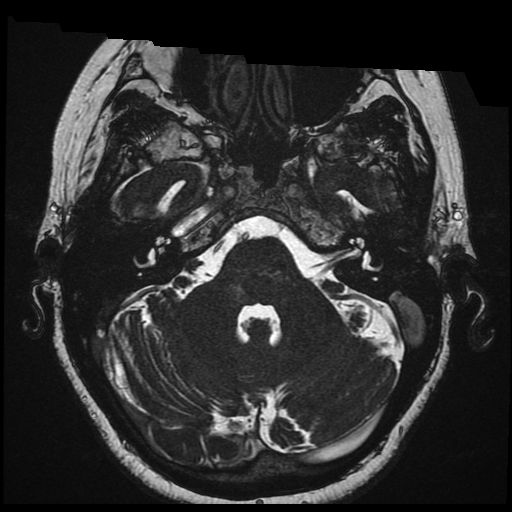
Axial MRI of the internal auditory canals at 1.5 T in a female patient, from routine clinical care. The patient's right is on the left of the image. The slices are somewhat oblique; heights and depths follow the stack.
Slice 32 of 64, heavily T2-weighted 3D FIESTA (0.5 mm spacing, numbered from below).
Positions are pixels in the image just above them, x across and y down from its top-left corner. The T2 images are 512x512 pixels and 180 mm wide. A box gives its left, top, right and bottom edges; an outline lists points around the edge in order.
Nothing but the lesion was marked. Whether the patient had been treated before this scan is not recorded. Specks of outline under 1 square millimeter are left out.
Vestibular schwannoma (acoustic neuroma) on the right, box {"left": 185, "top": 258, "right": 199, "bottom": 271}. Longest in-plane diameter 5.5 mm, perpendicular width 4 mm.
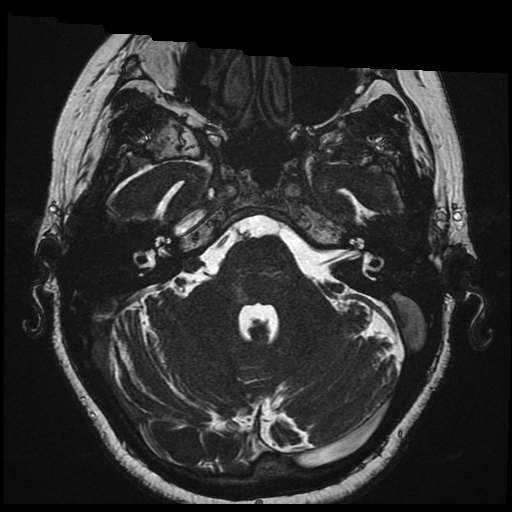
1 mm higher: slice 34/64.
Tumor: box {"left": 182, "top": 257, "right": 202, "bottom": 272}. Longest in-plane diameter 7.2 mm, perpendicular width 5.7 mm. Its signal is lower than that of CSF on this sequence.
These levels pass through the lower part of a right vestibular schwannoma (acoustic neuroma) that spans 6.5 mm from bottom to top.